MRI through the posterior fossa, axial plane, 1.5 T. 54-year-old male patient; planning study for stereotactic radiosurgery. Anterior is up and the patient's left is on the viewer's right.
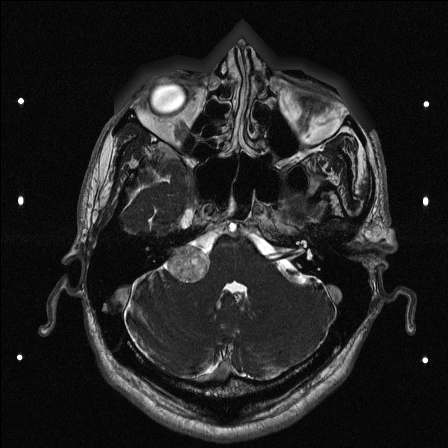
Heavily T2-weighted 3D CISS image, slice 28/80 from the bottom; slice spacing 1.5 mm.
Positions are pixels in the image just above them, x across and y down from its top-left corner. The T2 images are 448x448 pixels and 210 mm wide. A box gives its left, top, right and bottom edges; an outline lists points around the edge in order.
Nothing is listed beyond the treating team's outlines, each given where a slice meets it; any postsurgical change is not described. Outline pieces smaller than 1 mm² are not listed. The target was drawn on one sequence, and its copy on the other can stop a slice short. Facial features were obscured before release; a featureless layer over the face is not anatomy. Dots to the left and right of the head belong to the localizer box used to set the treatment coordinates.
Right vestibular schwannoma (acoustic neuroma): outline [208, 269], [201, 280], [194, 283], [175, 278], [171, 274], [168, 268], [168, 259], [176, 249], [183, 245], [192, 246], [199, 250], [208, 260]. It measures 20 x 18 mm on this slice (longest diameter and the width at right angles to it). Compared with the bright fluid it appears gray.
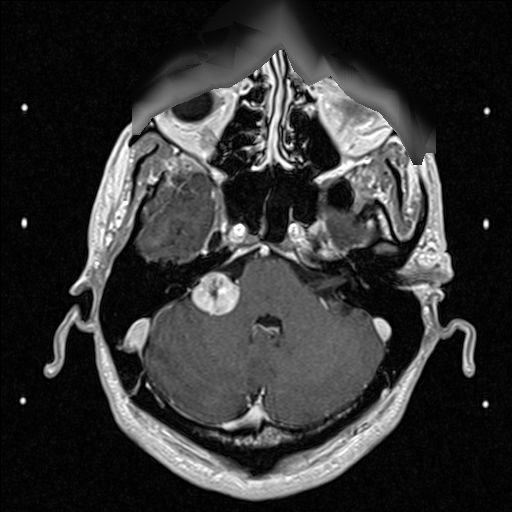
Nearly the same level, contrast-enhanced T1-weighted 3D gradient-echo, slice 47/120.
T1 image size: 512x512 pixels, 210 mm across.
The tumor on this image: outline [239, 290], [239, 296], [234, 309], [221, 316], [202, 310], [192, 300], [192, 291], [200, 283], [201, 279], [211, 273], [224, 274]. It measures 20 x 18 mm on this slice (longest diameter and the width at right angles to it). It is bright after contrast.
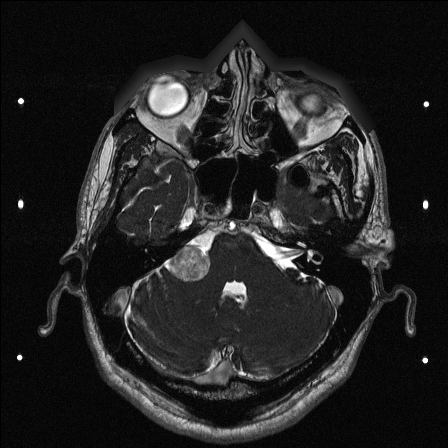
Slice 29 of 80, heavily T2-weighted 3D CISS.
The tumor on this image: outline [209, 261], [207, 274], [202, 279], [196, 282], [183, 280], [175, 276], [170, 270], [172, 258], [186, 245], [197, 248]. It measures 19 x 18 mm on this slice (longest diameter and the width at right angles to it). It is darker than the cerebrospinal fluid.
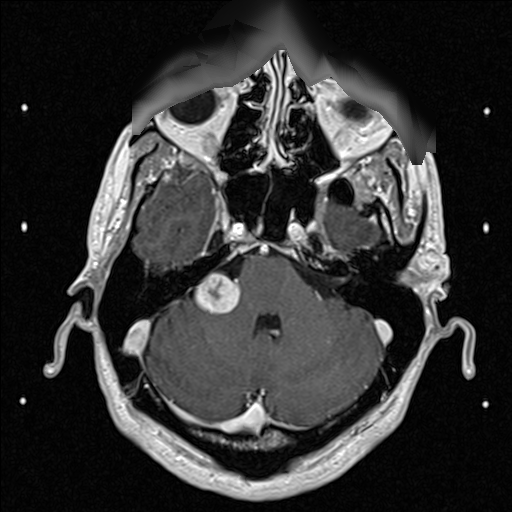
Nearly the same level, contrast-enhanced T1-weighted 3D gradient-echo, slice 48/120.
The tumor on this image: outline [240, 293], [237, 305], [226, 313], [210, 313], [201, 308], [196, 301], [197, 286], [213, 273], [228, 277], [236, 285]. It measures 18 x 17 mm on this slice (longest diameter and the width at right angles to it).
These levels pass through the middle part of the tumor, which is 20 mm tall in all.